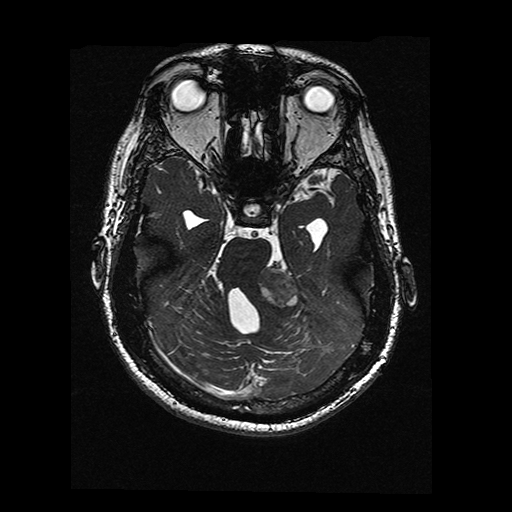
Axial 1.5 T MRI through the temporal bones and posterior fossa of a man; standard radiological display.
Slice 95 of 144, FIESTA (0.4 mm spacing, numbered from below).
FINDINGS:
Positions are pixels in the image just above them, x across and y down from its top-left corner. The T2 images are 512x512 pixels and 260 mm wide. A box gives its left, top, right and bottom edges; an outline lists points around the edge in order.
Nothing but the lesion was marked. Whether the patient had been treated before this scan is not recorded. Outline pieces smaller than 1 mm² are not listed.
There is a left-sided vestibular schwannoma, outline (266 265), (258 276), (258 287), (261 296), (270 303), (271 306), (280 309), (289 309), (293 307), (300 294), (300 288), (293 274), (286 272), (282 269), (282 266), (272 267). It measures 25 x 20 mm on this slice (longest diameter and the width at right angles to it). Its signal is lower than that of CSF on this sequence.
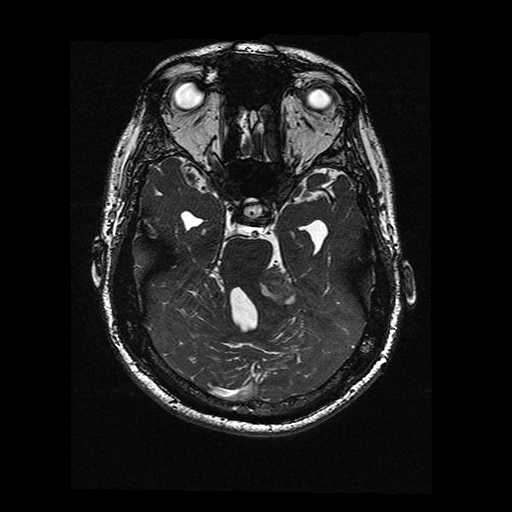
1.2 mm higher: slice 98/144.
Schwannoma, outline (265 269), (260 275), (261 293), (265 297), (269 298), (272 302), (277 303), (277 305), (292 305), (297 299), (297 290), (293 285), (291 285), (291 283), (289 283), (277 266), (272 266), (269 269). It measures 23 x 16 mm on this slice (longest diameter and the width at right angles to it). It is darker than the cerebrospinal fluid.
Impression:
These levels pass through the upper part of the tumor, which is 32 mm tall in all.